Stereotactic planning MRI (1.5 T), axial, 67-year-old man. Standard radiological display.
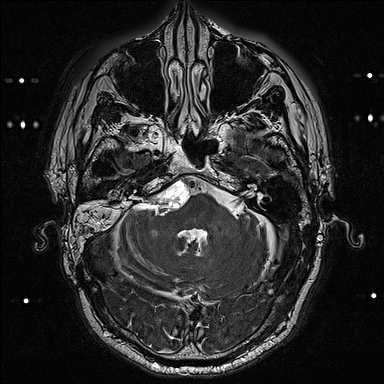
High-resolution T2-weighted, slice 14 of 40 (counted upward, 1.5 mm apart).
FINDINGS:
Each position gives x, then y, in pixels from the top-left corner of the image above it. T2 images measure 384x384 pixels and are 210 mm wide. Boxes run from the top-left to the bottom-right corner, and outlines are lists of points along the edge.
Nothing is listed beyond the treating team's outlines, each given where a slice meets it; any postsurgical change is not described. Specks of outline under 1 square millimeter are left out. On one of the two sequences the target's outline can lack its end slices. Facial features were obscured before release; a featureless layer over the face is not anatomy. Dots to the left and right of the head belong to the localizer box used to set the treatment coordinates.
Vestibular schwannoma on the right, outline (190 192), (191 196), (188 202), (177 211), (164 210), (163 209), (156 209), (154 207), (146 205), (146 199), (147 197), (166 189), (178 181), (184 181). On this slice it is 25 mm along its longest axis and 16 mm across.
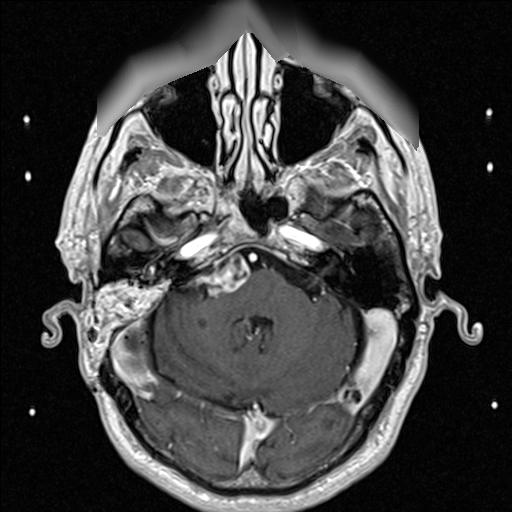
Nearly the same level, post-gadolinium T1-weighted, slice 35/120.
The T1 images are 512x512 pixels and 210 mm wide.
The tumor on this image: outline (196 286), (194 280), (198 274), (211 269), (225 258), (236 254), (240 254), (244 258), (252 274), (246 284), (235 292), (210 297), (205 286). On this slice it is 24 mm along its longest axis and 16 mm across. It enhances unevenly, with darker areas inside.
IMPRESSION:
This level passes through the lower part of a right vestibular schwannoma that spans 24 mm from bottom to top.